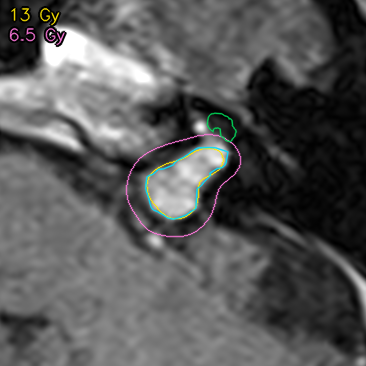
Gamma Knife treatment plan for a 66-year-old woman, shown on enlarged axial MRI (50 mm across). The patient's right is on the left of the image.
Lower level, T1-weighted with contrast.
Findings:
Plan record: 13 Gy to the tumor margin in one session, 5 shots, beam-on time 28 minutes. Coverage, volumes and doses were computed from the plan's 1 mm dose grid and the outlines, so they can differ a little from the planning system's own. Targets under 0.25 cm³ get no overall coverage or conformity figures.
The cyan line is the outline of the target, a left vestibular schwannoma (acoustic neuroma). The yellow line is the prescription isodose, 13 Gy, and the pink line is half of it, 6.5 Gy. Green: the left cochlea. The prescription line covers about 94% of the target on this slice.
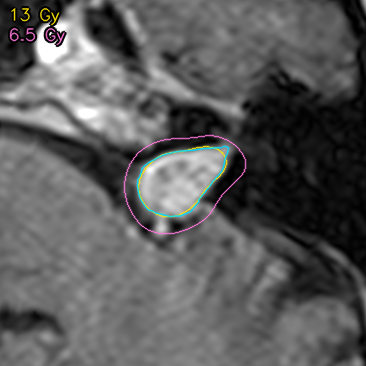
Level of the largest cross-section, T1-weighted with contrast.
The prescription line covers about 97% of the target on this slice.
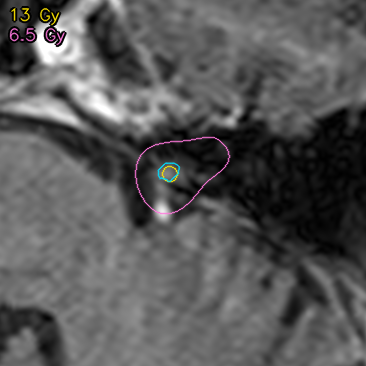
Upper level, T1-weighted with contrast.
The prescription line covers about 60% of the target on this slice.
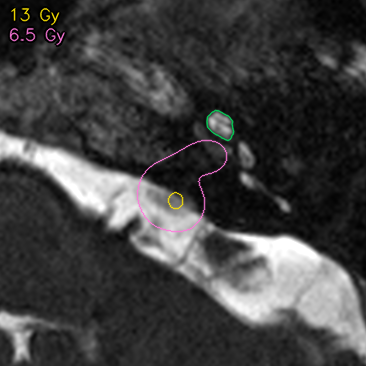
Cochlear level, high-resolution T2-weighted (CISS).
On this slice the 6.5 Gy line does not reach the cochlea.
IMPRESSION:
The target volume is 0.43 cm³ and the prescription isodose volume is 0.43 cm³. Coverage is about 95% and selectivity about 0.94, for a Paddick conformity index of about 0.89. The gradient index is about 2.9. The maximum dose is about 25 Gy, so the prescription falls on the 51% isodose.
Over all its slices, the cochlea receives a mean dose of about 3.9 Gy and a maximum of about 6.5 Gy.